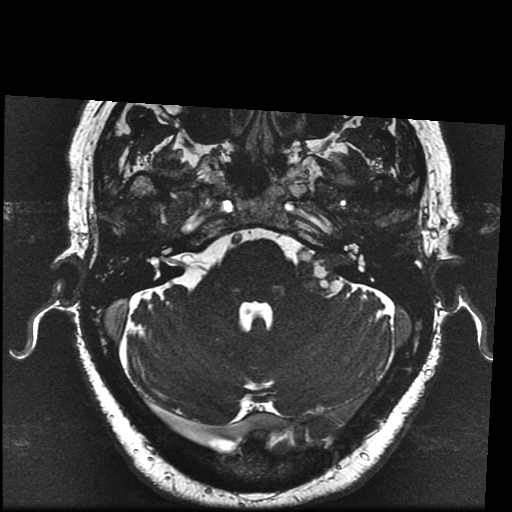
Routine clinical MRI of the inner ear region (axial, 1.5 T), female patient; right side of the patient on the left.
High-resolution T2-weighted (FIESTA), slice 26 of 64 (counted upward, 0.5 mm apart).
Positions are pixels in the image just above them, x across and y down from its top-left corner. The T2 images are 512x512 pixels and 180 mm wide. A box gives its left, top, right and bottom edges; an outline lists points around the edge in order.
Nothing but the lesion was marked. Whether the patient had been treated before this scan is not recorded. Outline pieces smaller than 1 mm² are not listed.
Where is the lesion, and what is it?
On the patient's left side there is a vestibular schwannoma: box {"x1": 297, "y1": 248, "x2": 350, "y2": 296}. It measures 20 x 19 mm on this slice (longest diameter and the width at right angles to it).
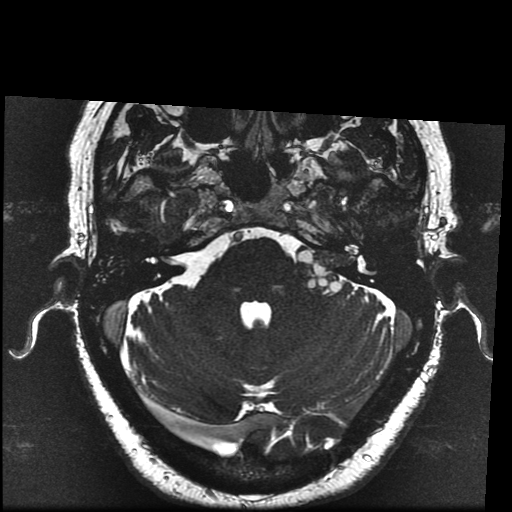
Slice 28 of 64.
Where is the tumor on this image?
The tumor on this image: box {"x1": 297, "y1": 246, "x2": 353, "y2": 296}. It measures 21 x 20 mm on this slice (longest diameter and the width at right angles to it).
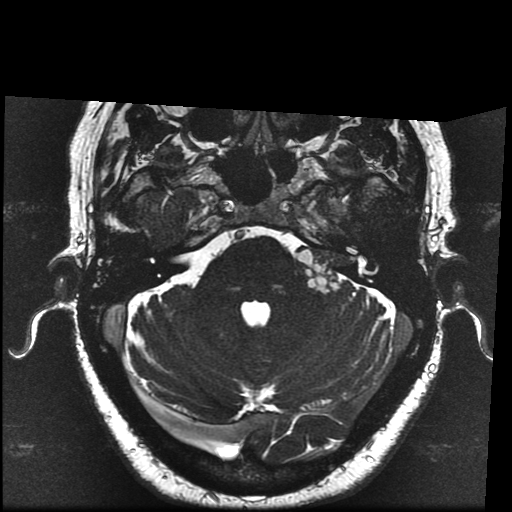
Slice 30 of 64.
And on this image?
The tumor on this image: box {"x1": 295, "y1": 246, "x2": 350, "y2": 295}. It measures 21 x 19 mm on this slice (longest diameter and the width at right angles to it).
These levels pass through the middle part of the tumor, which is 22 mm tall in all.